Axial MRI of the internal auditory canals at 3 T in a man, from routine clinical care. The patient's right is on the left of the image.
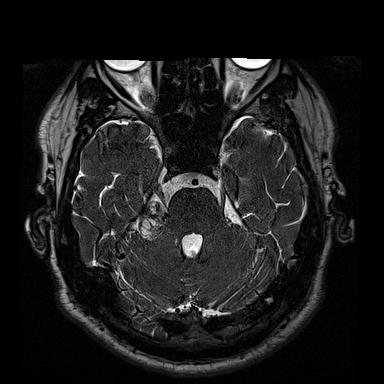
Heavily T2-weighted, slice 42 of 60 (counted upward, 0.5 mm apart).
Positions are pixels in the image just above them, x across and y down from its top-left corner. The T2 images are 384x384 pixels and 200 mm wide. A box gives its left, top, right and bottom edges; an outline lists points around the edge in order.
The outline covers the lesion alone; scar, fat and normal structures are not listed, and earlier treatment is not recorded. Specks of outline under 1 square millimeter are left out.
There is a right-sided vestibular schwannoma (acoustic neuroma), outline (159 202), (150 202), (139 221), (139 235), (143 242), (150 243), (159 239), (165 231), (165 228), (167 227), (168 215), (163 205). Longest in-plane diameter 22 mm, perpendicular width 15 mm. Its signal is lower than that of CSF on this sequence.
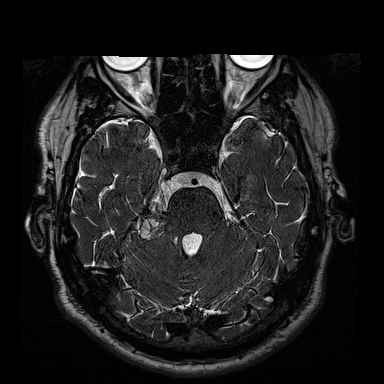
Slice 44 of 60, 1 mm higher.
Schwannoma, outline (163 205), (151 204), (145 206), (145 208), (143 209), (140 216), (140 224), (138 229), (138 235), (142 241), (151 242), (152 240), (161 238), (165 233), (165 230), (167 229), (167 215). Longest in-plane diameter 22 mm, perpendicular width 16 mm. Its signal is lower than that of CSF on this sequence.
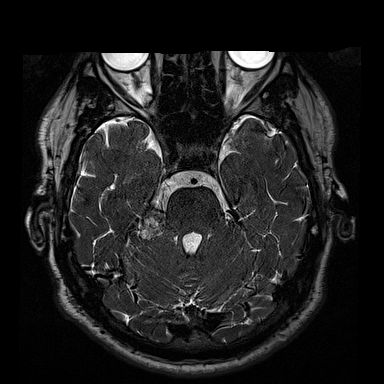
Slice 46 of 60, 1 mm higher.
Schwannoma, outline (157 208), (152 207), (150 212), (148 212), (145 215), (144 222), (142 223), (142 226), (141 226), (141 238), (144 241), (155 240), (159 238), (160 236), (164 235), (165 230), (167 229), (167 215), (164 212), (161 212). Longest in-plane diameter 18 mm, perpendicular width 14 mm. It is darker than the cerebrospinal fluid.
These levels pass through the upper part of the tumor, which is 22 mm tall in all.